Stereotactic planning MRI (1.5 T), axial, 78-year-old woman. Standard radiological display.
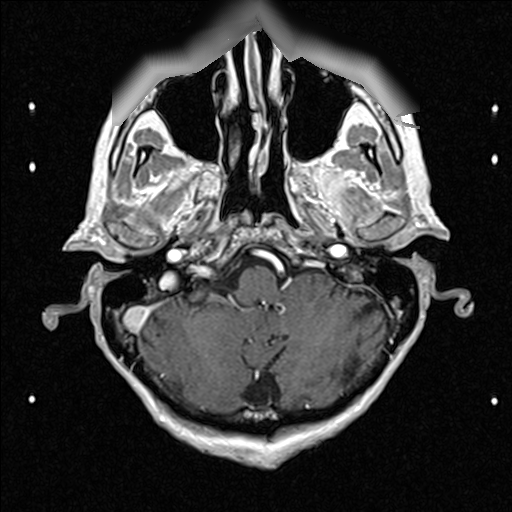
Contrast-enhanced T1-weighted image, slice 28/120 from the bottom; slice spacing 1.5 mm.
Findings:
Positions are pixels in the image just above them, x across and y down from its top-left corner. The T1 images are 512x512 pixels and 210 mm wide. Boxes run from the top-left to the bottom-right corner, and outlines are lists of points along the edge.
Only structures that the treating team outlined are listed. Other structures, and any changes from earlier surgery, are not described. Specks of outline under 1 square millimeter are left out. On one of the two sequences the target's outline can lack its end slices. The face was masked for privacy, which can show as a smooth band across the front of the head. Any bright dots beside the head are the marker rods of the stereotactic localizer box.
There is a right-sided acoustic neuroma (vestibular schwannoma), box (x1=192 y1=292 x2=203 y2=301). Longest in-plane diameter 5.2 mm, perpendicular width 2.3 mm. This slice clips the lower edge of the tumor.
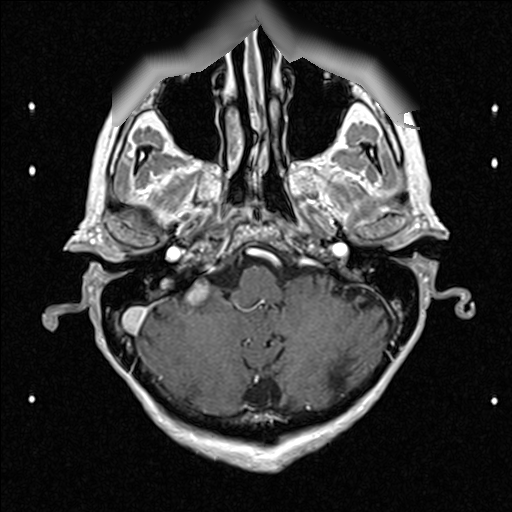
Contrast-enhanced T1-weighted, one slice higher (29/120).
Tumor: outline (204,280), (208,283), (210,287), (210,293), (208,297), (196,302), (194,305), (187,302), (185,298), (185,296), (192,288), (195,282), (198,280). Longest in-plane diameter 12 mm, perpendicular width 8 mm. It is bright after contrast.
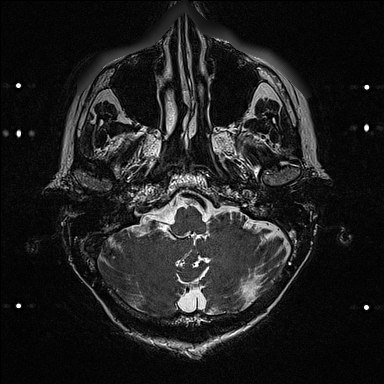
The matching high-resolution T2-weighted slice (13 of 40).
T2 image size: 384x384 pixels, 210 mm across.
Tumor: outline (151,219), (152,221), (152,226), (150,229), (141,234), (135,231), (134,230), (135,226), (142,217), (148,217). Longest in-plane diameter 11 mm, perpendicular width 7.4 mm.
Impression:
These levels pass through the lower part of the tumor, which is 24 mm tall in all.